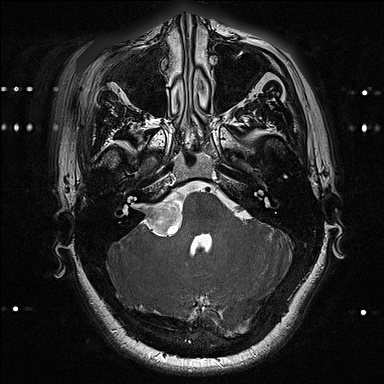
Axial MRI of the head at 1.5 T in a 54-year-old woman, acquired for Gamma Knife radiosurgery planning. The patient's right is on the left of the image.
Thin-slice T2-weighted TSE, slice 19 of 40 (counted upward, 1.5 mm apart).
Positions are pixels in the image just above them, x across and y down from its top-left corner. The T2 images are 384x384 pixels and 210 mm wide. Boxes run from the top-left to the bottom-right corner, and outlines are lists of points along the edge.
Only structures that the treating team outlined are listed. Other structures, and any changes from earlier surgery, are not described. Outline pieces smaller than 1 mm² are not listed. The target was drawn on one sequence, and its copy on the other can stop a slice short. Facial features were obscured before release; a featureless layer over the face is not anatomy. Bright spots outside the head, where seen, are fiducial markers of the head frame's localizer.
On the patient's right side there is a vestibular schwannoma: box left=141, top=201, right=182, bottom=236. On this slice it is 25 mm along its longest axis and 20 mm across.
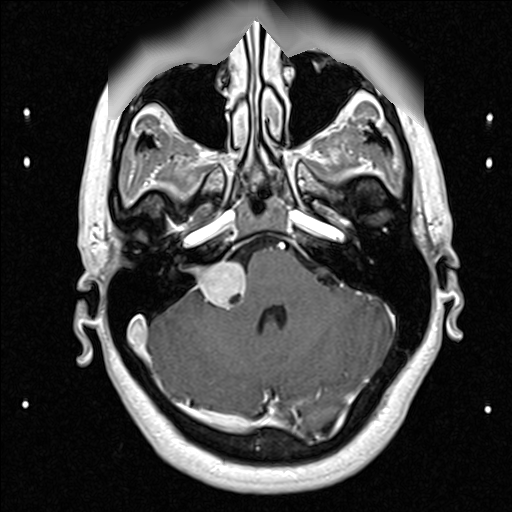
Nearly the same level, contrast-enhanced T1-weighted, slice 38/120.
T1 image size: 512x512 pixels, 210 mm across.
Tumor: box left=190, top=262, right=246, bottom=309. On this slice it is 25 mm along its longest axis and 20 mm across. It enhances and is brighter than brain.
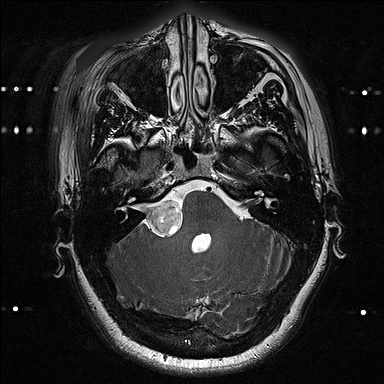
Slice 20 of 40, thin-slice T2-weighted TSE.
Tumor: box left=141, top=200, right=182, bottom=236. On this slice it is 24 mm along its longest axis and 21 mm across.
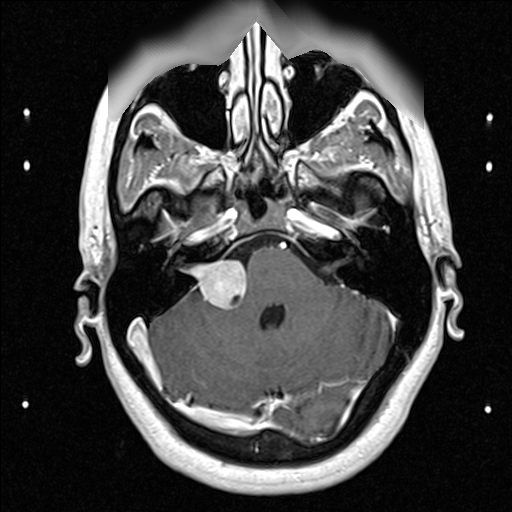
Nearly the same level, contrast-enhanced T1-weighted, slice 39/120.
Tumor: box left=189, top=261, right=247, bottom=309. On this slice it is 25 mm along its longest axis and 21 mm across. It is bright after contrast.
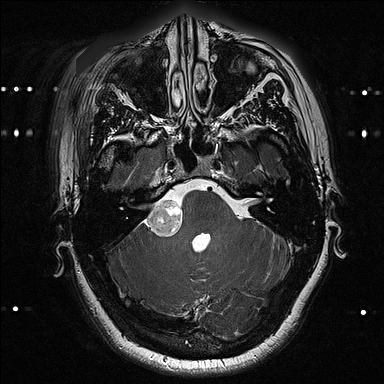
Slice 21 of 40, thin-slice T2-weighted TSE.
Tumor: box left=147, top=200, right=182, bottom=236. On this slice it is 21 mm along its longest axis and 20 mm across.
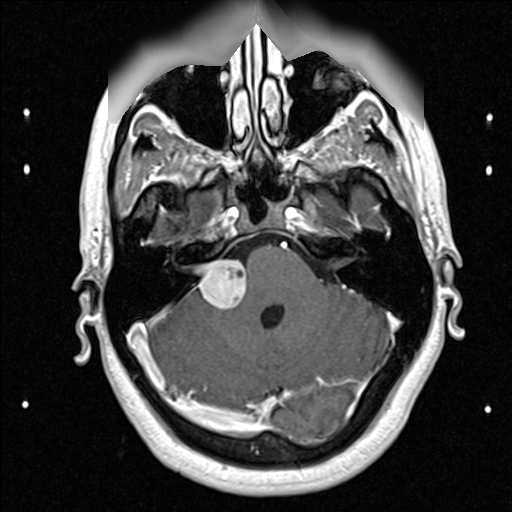
Nearly the same level, contrast-enhanced T1-weighted, slice 40/120.
Tumor: box left=196, top=260, right=246, bottom=309. On this slice it is 22 mm along its longest axis and 21 mm across. It enhances and is brighter than brain.
Right vestibular schwannoma, 25 x 20 mm at its widest on T1, 21 mm craniocaudally; volume 4.0 cm³.